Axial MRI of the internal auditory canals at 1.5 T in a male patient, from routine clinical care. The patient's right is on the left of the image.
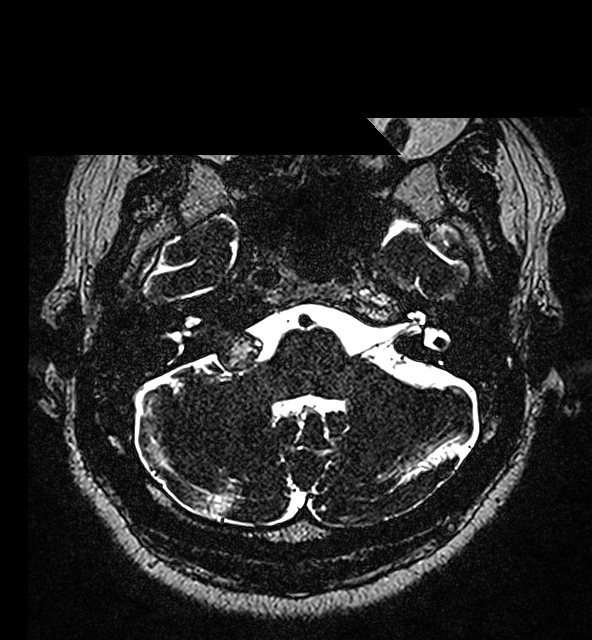
Heavily T2-weighted, slice 40 of 72 (counted upward, 0.6 mm apart).
FINDINGS:
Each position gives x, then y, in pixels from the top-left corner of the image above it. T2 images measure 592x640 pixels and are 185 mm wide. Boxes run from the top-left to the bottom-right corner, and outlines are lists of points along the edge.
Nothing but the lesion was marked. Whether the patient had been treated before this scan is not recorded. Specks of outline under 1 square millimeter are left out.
There is a right-sided vestibular schwannoma, outline (x=200, y=331), (x=201, y=335), (x=215, y=349), (x=221, y=366), (x=229, y=372), (x=243, y=373), (x=248, y=371), (x=256, y=364), (x=264, y=349), (x=260, y=338), (x=244, y=331), (x=205, y=328). It measures 21 x 14 mm on this slice (longest diameter and the width at right angles to it). It is darker than the cerebrospinal fluid.
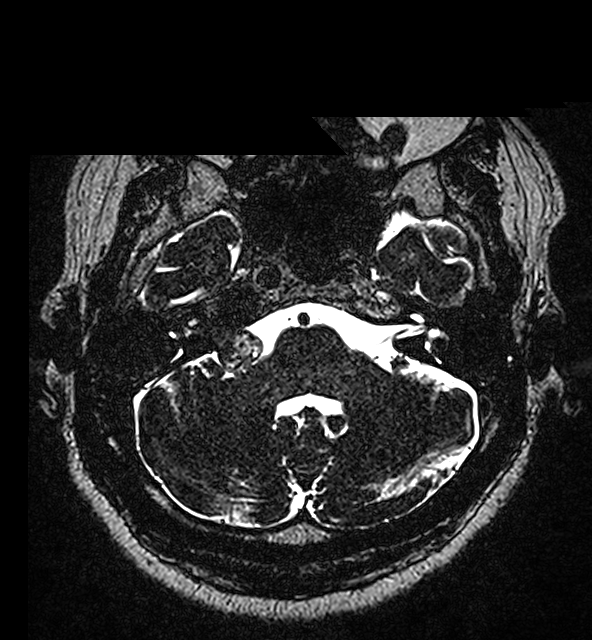
1.2 mm higher: slice 42/72.
Tumor: outline (x=207, y=331), (x=219, y=356), (x=220, y=363), (x=224, y=369), (x=229, y=370), (x=231, y=373), (x=243, y=372), (x=249, y=369), (x=259, y=359), (x=262, y=342), (x=253, y=332), (x=245, y=329), (x=214, y=327). It measures 18 x 14 mm on this slice (longest diameter and the width at right angles to it). Its signal is lower than that of CSF on this sequence.
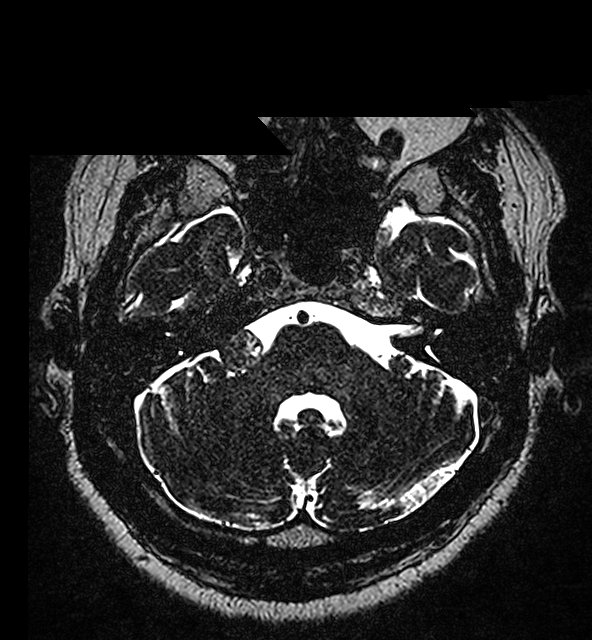
1.2 mm higher: slice 44/72.
Tumor: outline (x=210, y=330), (x=209, y=337), (x=211, y=341), (x=219, y=346), (x=224, y=366), (x=230, y=372), (x=236, y=375), (x=245, y=375), (x=261, y=366), (x=263, y=360), (x=263, y=344), (x=255, y=332), (x=242, y=329), (x=236, y=334), (x=229, y=335). It measures 20 x 15 mm on this slice (longest diameter and the width at right angles to it). Its signal is lower than that of CSF on this sequence.
IMPRESSION:
These levels pass through the middle part of the tumor, which is 13 mm tall in all.